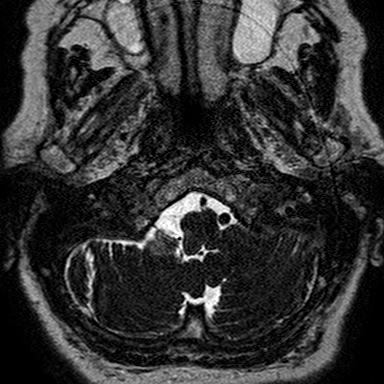
Axial 1.5 T MRI through the temporal bones and posterior fossa of a woman; standard radiological display.
Slice 20 of 90, heavily T2-weighted (0.6 mm spacing, numbered from below).
Findings:
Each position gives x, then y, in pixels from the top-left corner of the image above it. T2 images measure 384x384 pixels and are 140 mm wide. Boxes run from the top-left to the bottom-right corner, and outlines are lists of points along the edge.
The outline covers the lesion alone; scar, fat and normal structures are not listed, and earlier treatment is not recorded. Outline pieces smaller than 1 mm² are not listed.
On the patient's right side there is an acoustic neuroma (vestibular schwannoma): box {"left": 146, "top": 231, "right": 176, "bottom": 255}. On this slice it is 11 mm along its longest axis and 9.2 mm across. Compared with the bright fluid it appears gray.
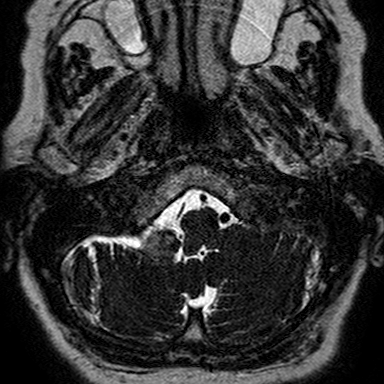
Slice 22 of 90.
Schwannoma, box {"left": 145, "top": 230, "right": 181, "bottom": 259}. On this slice it is 14 mm along its longest axis and 11 mm across. Its signal is lower than that of CSF on this sequence.
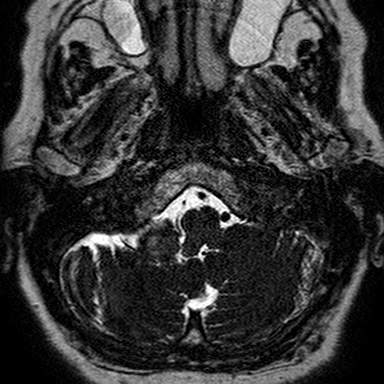
Slice 24 of 90.
Schwannoma, box {"left": 139, "top": 218, "right": 180, "bottom": 262}. On this slice it is 16 mm along its longest axis and 15 mm across.
IMPRESSION:
These levels pass through the lower part of the tumor, which is 32 mm tall in all.